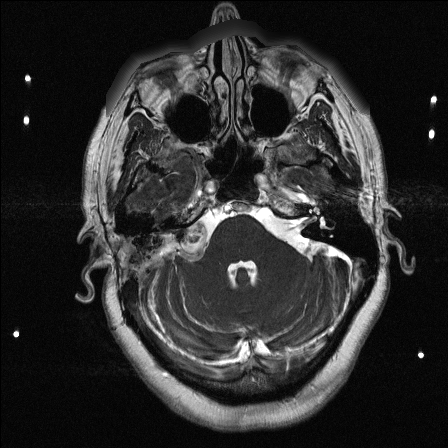
Stereotactic planning MRI (1.5 T), axial, 60-year-old female patient. Standard radiological display.
Slice 22 of 80, heavily T2-weighted 3D CISS (1.5 mm spacing, numbered from below).
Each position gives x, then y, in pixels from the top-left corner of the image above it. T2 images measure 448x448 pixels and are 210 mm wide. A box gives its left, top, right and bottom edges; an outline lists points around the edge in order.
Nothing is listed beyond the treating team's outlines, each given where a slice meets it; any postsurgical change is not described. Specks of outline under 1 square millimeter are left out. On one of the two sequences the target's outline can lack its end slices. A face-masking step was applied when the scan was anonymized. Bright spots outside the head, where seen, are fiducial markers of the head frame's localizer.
Right acoustic neuroma (vestibular schwannoma): box (x1=179 y1=221 x2=207 y2=261). Longest in-plane diameter 19 mm, perpendicular width 12 mm.
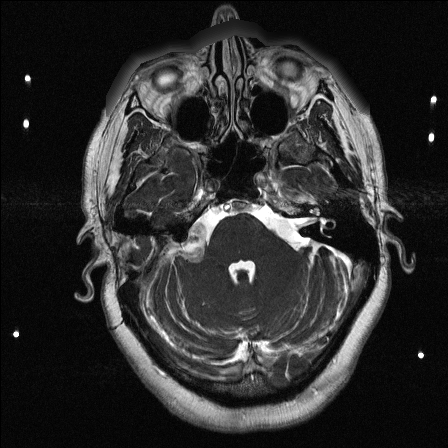
Slice 23 of 80, heavily T2-weighted 3D CISS.
Schwannoma, box (x1=180 y1=223 x2=206 y2=262). Longest in-plane diameter 18 mm, perpendicular width 12 mm.
These levels pass through the middle part of a right acoustic neuroma (vestibular schwannoma) that spans 20 mm from bottom to top.